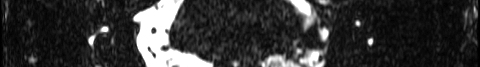
Routine MRI of the internal auditory meatuses and cerebellopontine angles, coronal plane, 3 T, man. The patient's left is on the viewer's right.
T2-weighted, slice 66 of 85 (counted from the front, 0.3 mm apart).
Findings:
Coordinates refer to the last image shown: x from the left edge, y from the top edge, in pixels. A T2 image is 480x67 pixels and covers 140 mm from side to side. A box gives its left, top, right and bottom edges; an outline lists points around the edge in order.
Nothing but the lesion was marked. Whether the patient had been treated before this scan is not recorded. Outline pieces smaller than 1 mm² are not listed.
Left acoustic neuroma (vestibular schwannoma): 2 parts, outline (315 23), (312 24), (308 30), (302 32), (300 35), (300 40), (297 44), (290 46), (289 53), (286 55), (286 60), (292 60), (297 51), (301 48), (323 49), (325 43), (318 37), (320 30), (317 28); box {"x1": 313, "y1": 7, "x2": 336, "y2": 19}. Its signal is lower than that of CSF on this sequence.
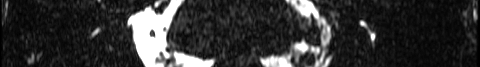
1.2 mm further back: slice 70/85.
The tumor on this image: 2 parts, outline (312 23), (311 26), (306 31), (303 32), (303 36), (302 36), (303 43), (305 43), (308 47), (322 47), (322 39), (320 39), (320 37), (319 37), (319 35), (321 33), (321 28), (319 28), (317 23); box {"x1": 318, "y1": 8, "x2": 340, "y2": 18}.
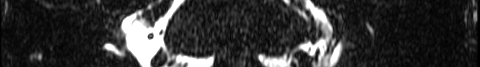
1.2 mm further back: slice 74/85.
The tumor on this image: 2 parts, box {"x1": 308, "y1": 23, "x2": 323, "y2": 43}; box {"x1": 326, "y1": 10, "x2": 341, "y2": 18}.
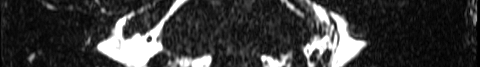
1.2 mm further back: slice 78/85.
The tumor on this image: box {"x1": 311, "y1": 29, "x2": 323, "y2": 33}. Longest in-plane diameter 3.6 mm, perpendicular width 1.6 mm.
Summary:
These levels pass through the back part of a left acoustic neuroma (vestibular schwannoma) that spans 14 mm from front to back.